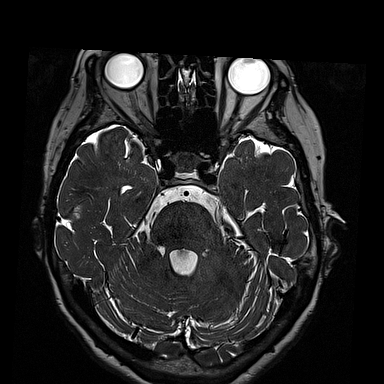
Axial MRI of the internal auditory canals at 3 T in a woman, from routine clinical care. The patient's right is on the left of the image.
Slice 49 of 60, heavily T2-weighted (0.5 mm spacing, numbered from below).
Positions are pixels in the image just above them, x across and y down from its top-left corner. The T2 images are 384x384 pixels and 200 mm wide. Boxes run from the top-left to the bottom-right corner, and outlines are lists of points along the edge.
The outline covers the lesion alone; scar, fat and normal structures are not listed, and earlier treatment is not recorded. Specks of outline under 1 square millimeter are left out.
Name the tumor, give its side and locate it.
Left vestibular schwannoma (acoustic neuroma): box {"x1": 225, "y1": 222, "x2": 235, "y2": 236}. On this slice it is 8.6 mm along its longest axis and 4.4 mm across. It is darker than the cerebrospinal fluid.
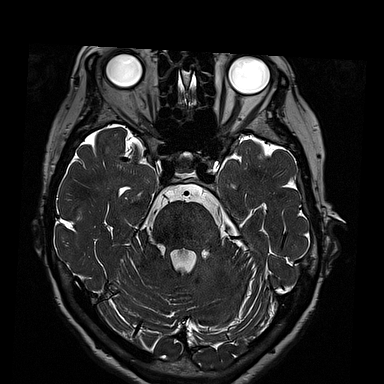
1 mm higher: slice 51/60.
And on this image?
The tumor on this image: box {"x1": 226, "y1": 223, "x2": 233, "y2": 237}. On this slice it is 8.1 mm along its longest axis and 3.6 mm across. The tumor's outline ends on this slice.
These levels pass through the upper part of a left vestibular schwannoma (acoustic neuroma) that spans 14 mm from bottom to top.